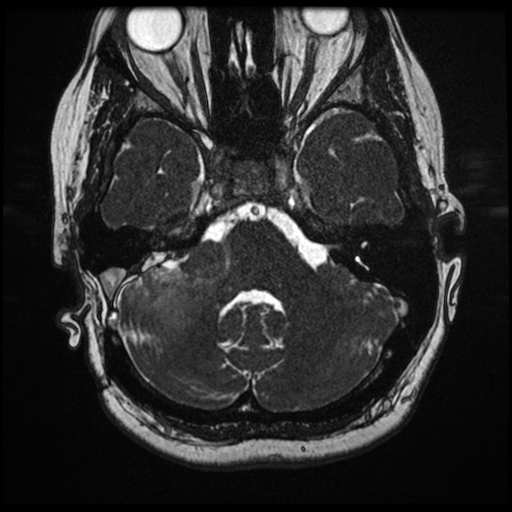
Axial 1.5 T MRI through the temporal bones and posterior fossa of a woman; standard radiological display.
Heavily T2-weighted 3D FIESTA image, slice 63/116 from the bottom; slice spacing 0.5 mm.
FINDINGS:
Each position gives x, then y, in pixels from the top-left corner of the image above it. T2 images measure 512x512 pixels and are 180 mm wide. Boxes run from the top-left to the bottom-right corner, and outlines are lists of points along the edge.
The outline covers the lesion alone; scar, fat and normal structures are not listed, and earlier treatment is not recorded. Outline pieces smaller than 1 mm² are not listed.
There is a right-sided vestibular schwannoma (acoustic neuroma), outline (220, 243), (212, 240), (206, 240), (192, 247), (189, 250), (189, 257), (180, 263), (182, 272), (187, 272), (199, 278), (207, 278), (223, 272), (223, 255), (220, 249). It measures 17 x 14 mm on this slice (longest diameter and the width at right angles to it). Compared with the bright fluid it appears gray.
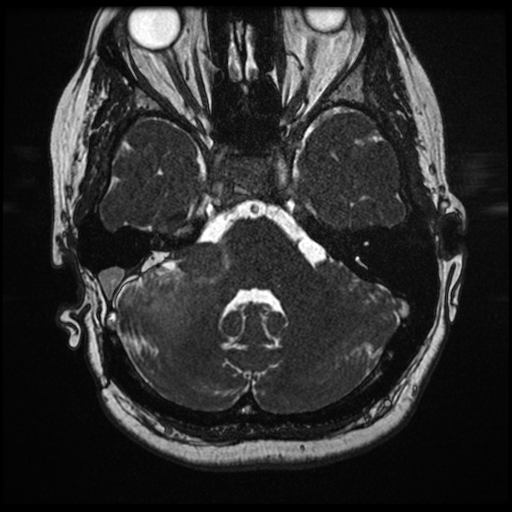
Slice 65 of 116, 1 mm higher.
Tumor: outline (175, 252), (175, 256), (180, 259), (178, 264), (180, 269), (191, 276), (212, 276), (217, 274), (222, 268), (222, 260), (220, 258), (220, 249), (218, 244), (194, 243). It measures 17 x 14 mm on this slice (longest diameter and the width at right angles to it).
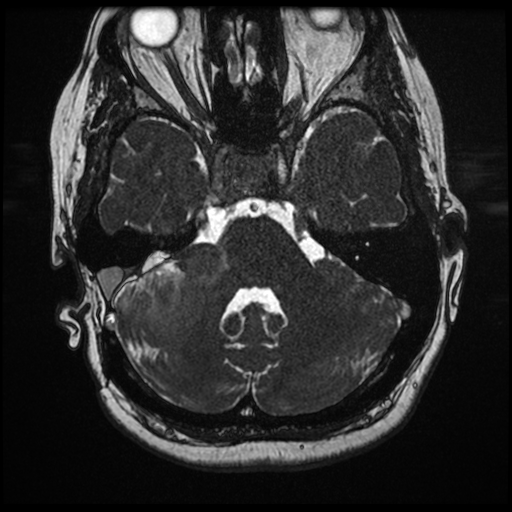
Slice 67 of 116, 1 mm higher.
Tumor: outline (215, 245), (199, 243), (187, 247), (177, 255), (178, 262), (176, 263), (176, 266), (178, 266), (186, 275), (192, 278), (214, 273), (221, 265), (220, 250). It measures 16 x 12 mm on this slice (longest diameter and the width at right angles to it).
IMPRESSION:
These levels pass through the middle part of the tumor, which is 18 mm tall in all.